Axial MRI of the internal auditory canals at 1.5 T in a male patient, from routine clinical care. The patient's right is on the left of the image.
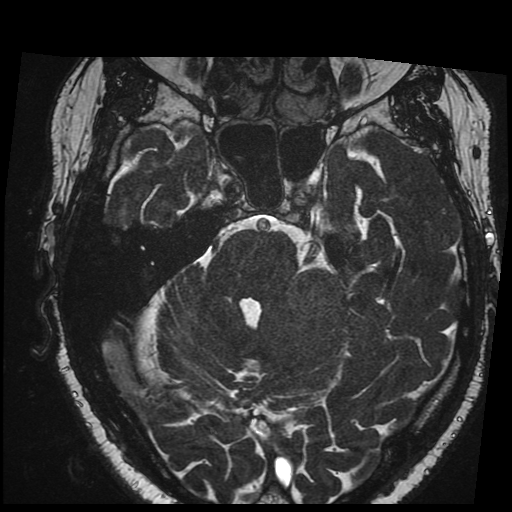
High-resolution T2-weighted (FIESTA) image, slice 50/64 from the bottom; slice spacing 0.5 mm.
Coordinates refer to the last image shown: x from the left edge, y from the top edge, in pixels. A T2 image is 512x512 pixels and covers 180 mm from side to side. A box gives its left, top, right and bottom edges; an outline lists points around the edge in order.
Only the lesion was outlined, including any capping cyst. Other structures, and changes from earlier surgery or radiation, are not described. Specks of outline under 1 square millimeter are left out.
There is a left-sided acoustic neuroma (vestibular schwannoma), box [285, 267, 347, 323]. It measures 22 x 20 mm on this slice (longest diameter and the width at right angles to it). Its signal is lower than that of CSF on this sequence.
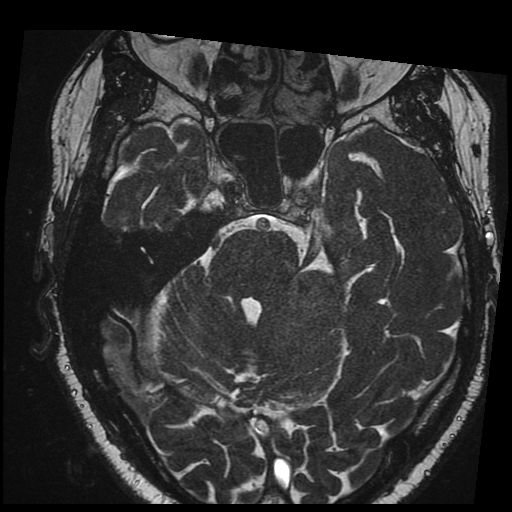
Slice 52 of 64.
Tumor: box [288, 270, 345, 327]. It measures 22 x 21 mm on this slice (longest diameter and the width at right angles to it). It is darker than the cerebrospinal fluid.
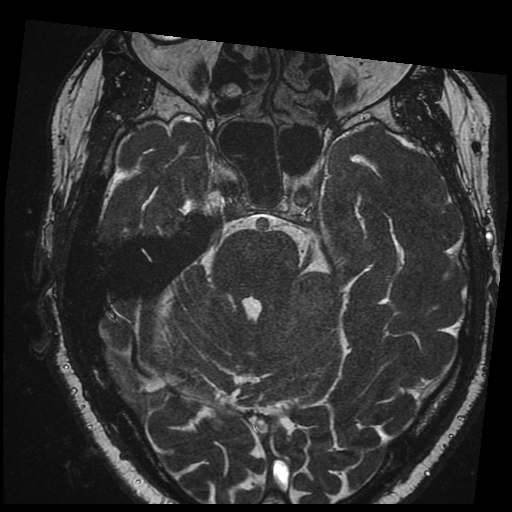
Slice 54 of 64.
Tumor: box [289, 271, 341, 325]. It measures 20 x 19 mm on this slice (longest diameter and the width at right angles to it).
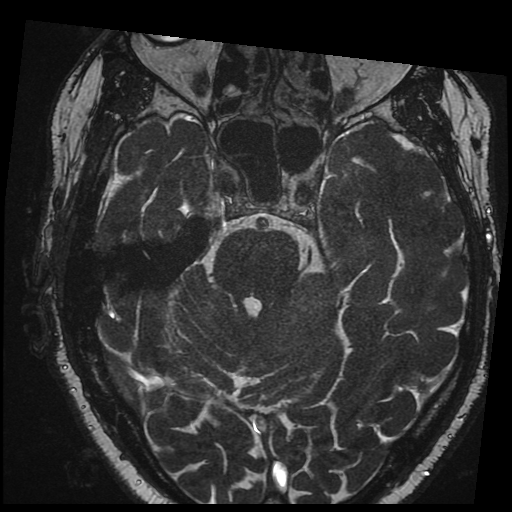
Slice 56 of 64.
Tumor: box [292, 273, 337, 311]. It measures 16 x 14 mm on this slice (longest diameter and the width at right angles to it). It is darker than the cerebrospinal fluid.
These levels pass through the upper part of the tumor, which is 26 mm tall in all.